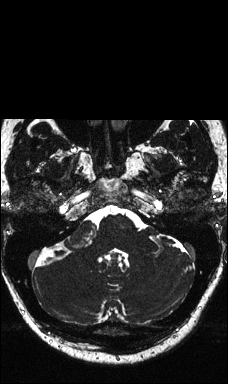
Axial MRI of the internal auditory canals at 1.5 T in a woman, from routine clinical care. The patient's right is on the left of the image.
Slice 14 of 48, heavily T2-weighted 3D CISS (0.6 mm spacing, numbered from below).
Findings:
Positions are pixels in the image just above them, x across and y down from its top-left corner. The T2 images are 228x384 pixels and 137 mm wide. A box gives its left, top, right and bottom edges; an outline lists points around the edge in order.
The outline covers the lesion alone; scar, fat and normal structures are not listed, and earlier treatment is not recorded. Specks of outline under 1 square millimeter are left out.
On the patient's right side there is a vestibular schwannoma: box (x1=69 y1=220 x2=98 y2=249). Longest in-plane diameter 20 mm, perpendicular width 16 mm. Compared with the bright fluid it appears gray.
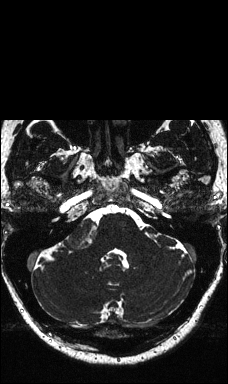
Slice 16 of 48.
The tumor on this image: box (x1=68 y1=218 x2=98 y2=251). Longest in-plane diameter 22 mm, perpendicular width 16 mm.
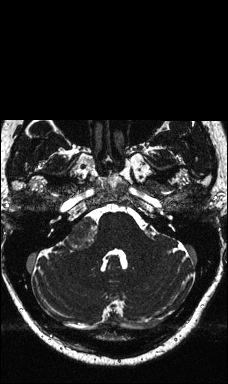
Slice 18 of 48.
The tumor on this image: box (x1=67 y1=217 x2=99 y2=252). Longest in-plane diameter 23 mm, perpendicular width 17 mm. It is darker than the cerebrospinal fluid.
Summary:
These levels pass through the lower part of the tumor, which is 17 mm tall in all.